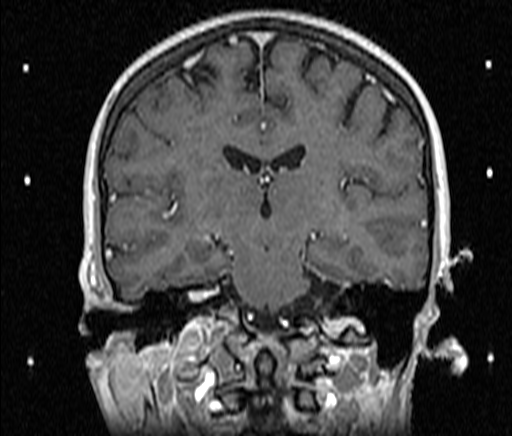
Coronal reformats of a 1.5 T MRI of the head in a 65-year-old woman, acquired in the axial plane for Gamma Knife radiosurgery planning. The head is up and the patient's right is on the left of the image.
Post-gadolinium T1-weighted, coronal plane.
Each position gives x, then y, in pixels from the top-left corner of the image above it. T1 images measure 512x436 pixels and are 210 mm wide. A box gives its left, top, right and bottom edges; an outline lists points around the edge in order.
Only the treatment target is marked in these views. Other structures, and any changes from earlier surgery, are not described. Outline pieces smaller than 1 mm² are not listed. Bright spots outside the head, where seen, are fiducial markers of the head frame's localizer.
Right vestibular schwannoma: box left=188, top=291, right=218, bottom=302. Transverse 12 mm, craniocaudal 4.5 mm in this plane. Enhancement is strong and mostly uniform.
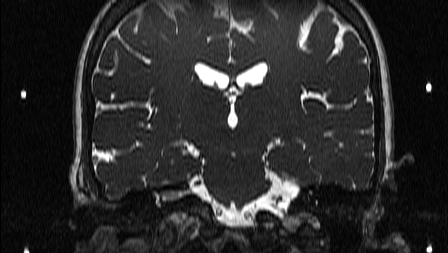
CISS, same coronal plane.
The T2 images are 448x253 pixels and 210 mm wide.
Tumor: box left=165, top=191, right=191, bottom=201. Transverse 12 mm, craniocaudal 4.7 mm in this plane. Its signal is lower than that of CSF on this sequence.
Overall extent on T1: 13 mm transverse, 7.4 mm anteroposterior, 6 mm craniocaudal. Volume 0.19 cm³.